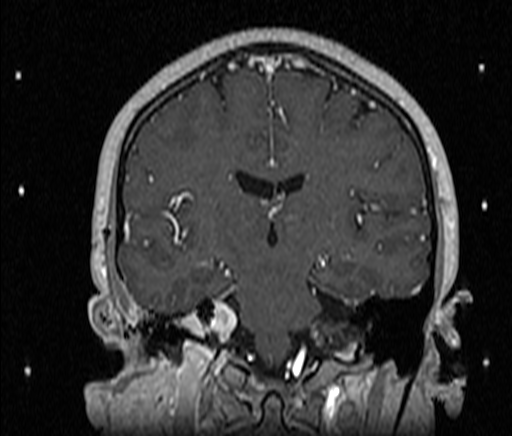
Stereotactic planning MRI (1.5 T), 60-year-old woman, reformatted in the coronal plane from axial slices. Superior is up; the patient's left is on the viewer's right.
Contrast-enhanced T1-weighted, coronal plane 1 of 3, front to back.
FINDINGS:
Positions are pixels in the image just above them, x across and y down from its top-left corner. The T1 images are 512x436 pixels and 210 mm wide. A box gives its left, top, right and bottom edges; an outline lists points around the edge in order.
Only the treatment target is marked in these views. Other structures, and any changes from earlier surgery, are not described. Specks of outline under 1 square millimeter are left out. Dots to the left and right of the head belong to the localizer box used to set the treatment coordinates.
Right acoustic neuroma (vestibular schwannoma): box {"x1": 210, "y1": 302, "x2": 237, "y2": 342}. It measures 11 mm from side to side and 16 mm from top to bottom in this plane. The lesion enhances.
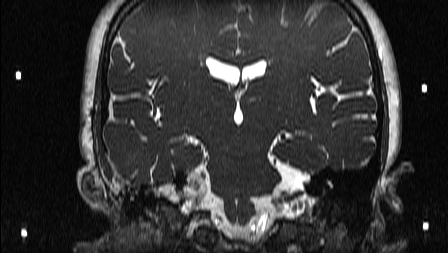
Thin-slice T2-weighted CISS, same coronal plane.
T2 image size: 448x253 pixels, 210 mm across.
Schwannoma, box {"x1": 184, "y1": 172, "x2": 207, "y2": 208}. It measures 11 mm from side to side and 17 mm from top to bottom in this plane.
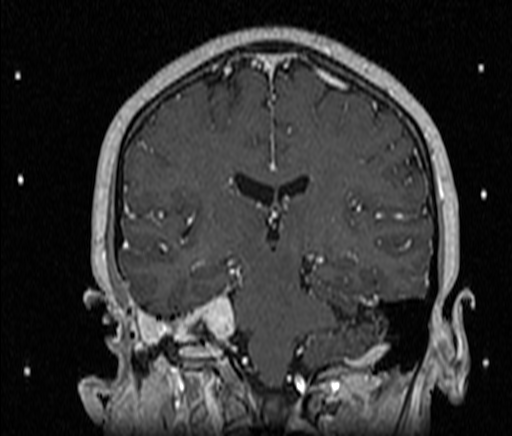
Contrast-enhanced T1-weighted, coronal plane 2 of 3, front to back.
Schwannoma, box {"x1": 205, "y1": 295, "x2": 235, "y2": 340}. It measures 12 mm from side to side and 18 mm from top to bottom in this plane. The lesion enhances fairly homogeneously.
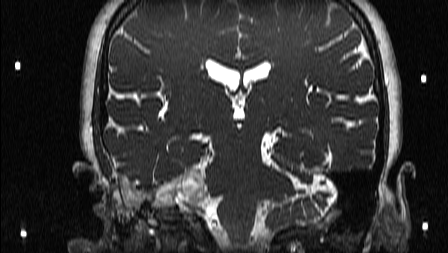
Thin-slice T2-weighted CISS, same coronal plane.
Schwannoma, box {"x1": 179, "y1": 167, "x2": 206, "y2": 206}. It measures 13 mm from side to side and 18 mm from top to bottom in this plane.
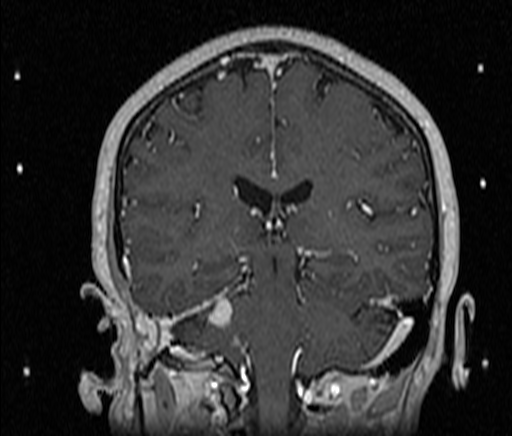
Contrast-enhanced T1-weighted, coronal plane 3 of 3, front to back.
Schwannoma, box {"x1": 209, "y1": 299, "x2": 232, "y2": 327}. It measures 9.4 mm from side to side and 11 mm from top to bottom in this plane.
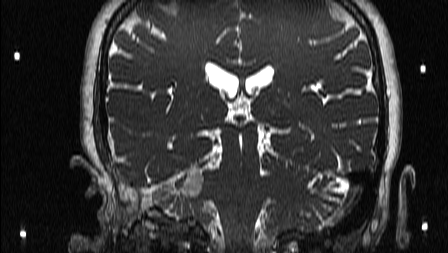
Thin-slice T2-weighted CISS, same coronal plane.
Schwannoma, box {"x1": 183, "y1": 170, "x2": 203, "y2": 195}. It measures 9.4 mm from side to side and 12 mm from top to bottom in this plane. Its signal is lower than that of CSF on this sequence.
Summary:
Overall extent on T1: 14 mm transverse, 20 mm anteroposterior, 20 mm craniocaudal. Volume 1.9 cm³.